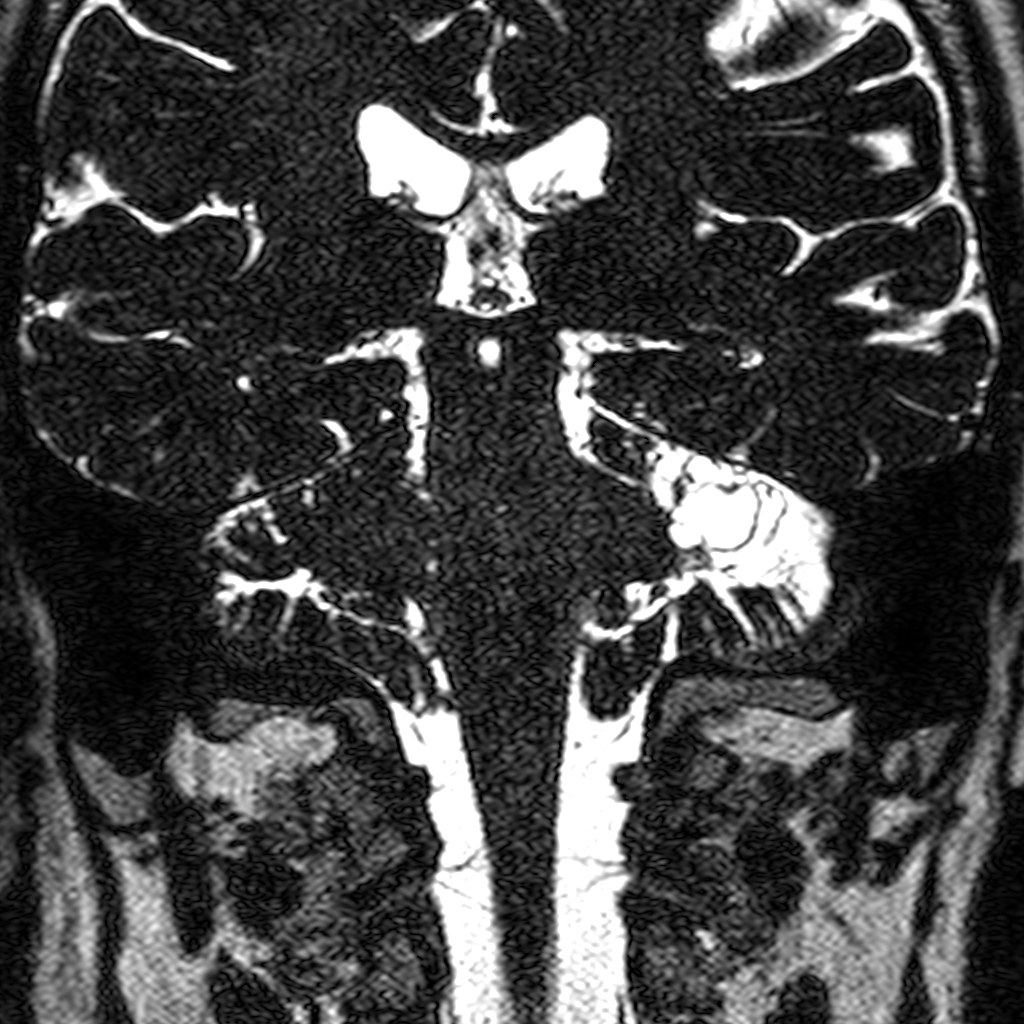
Routine clinical MRI of the inner ear region (coronal, 1.5 T), man; right side of the patient on the left.
Slice 54 of 70, heavily T2-weighted (0.6 mm spacing, numbered from anterior to posterior).
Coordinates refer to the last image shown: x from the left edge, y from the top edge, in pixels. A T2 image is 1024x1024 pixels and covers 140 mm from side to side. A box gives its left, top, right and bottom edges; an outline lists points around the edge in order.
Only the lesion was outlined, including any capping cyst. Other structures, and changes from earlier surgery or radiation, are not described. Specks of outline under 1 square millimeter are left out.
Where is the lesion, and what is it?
On the patient's left side there is a vestibular schwannoma (acoustic neuroma): box {"x1": 670, "y1": 548, "x2": 709, "y2": 558}. It measures 5.3 x 1.6 mm on this slice (longest diameter and the width at right angles to it).
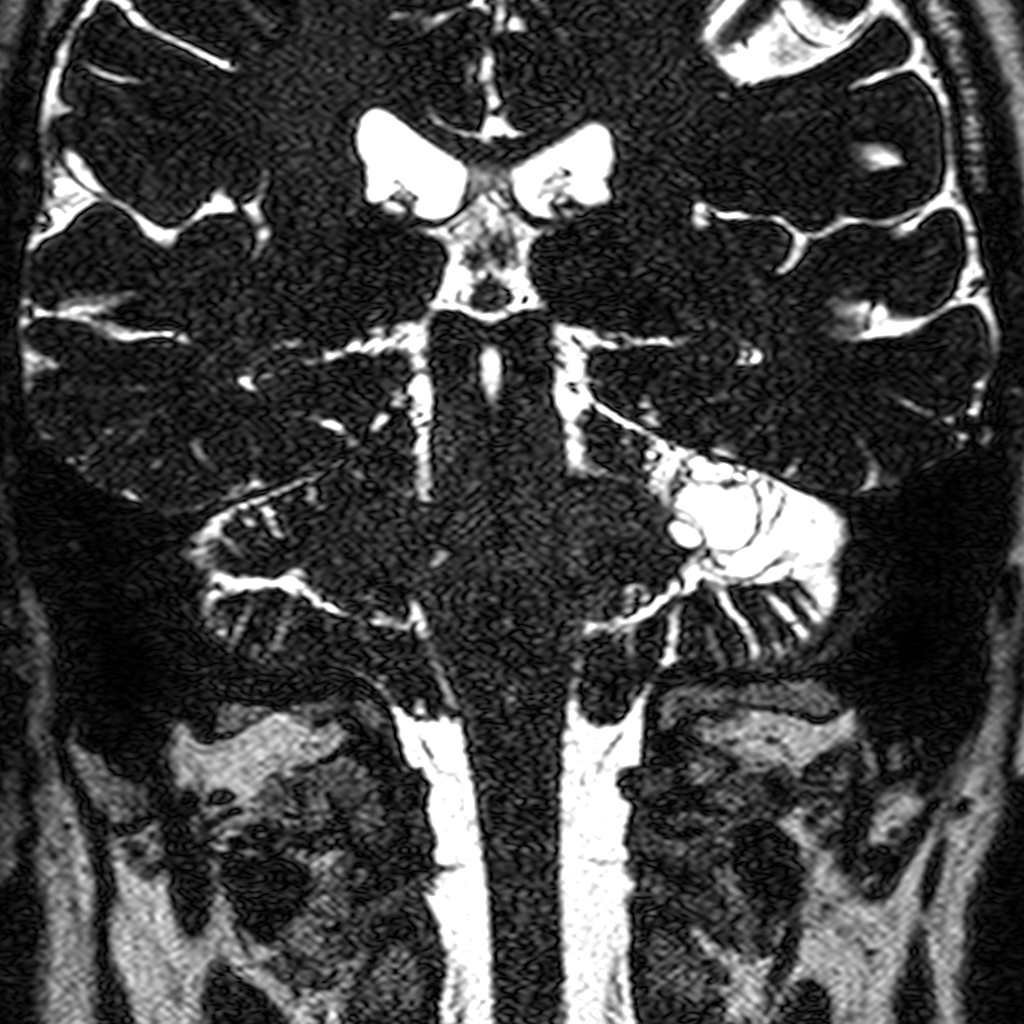
Slice 56 of 70, 1.2 mm further back.
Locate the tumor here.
Schwannoma, box {"x1": 681, "y1": 548, "x2": 710, "y2": 558}. It measures 4 x 1.6 mm on this slice (longest diameter and the width at right angles to it).
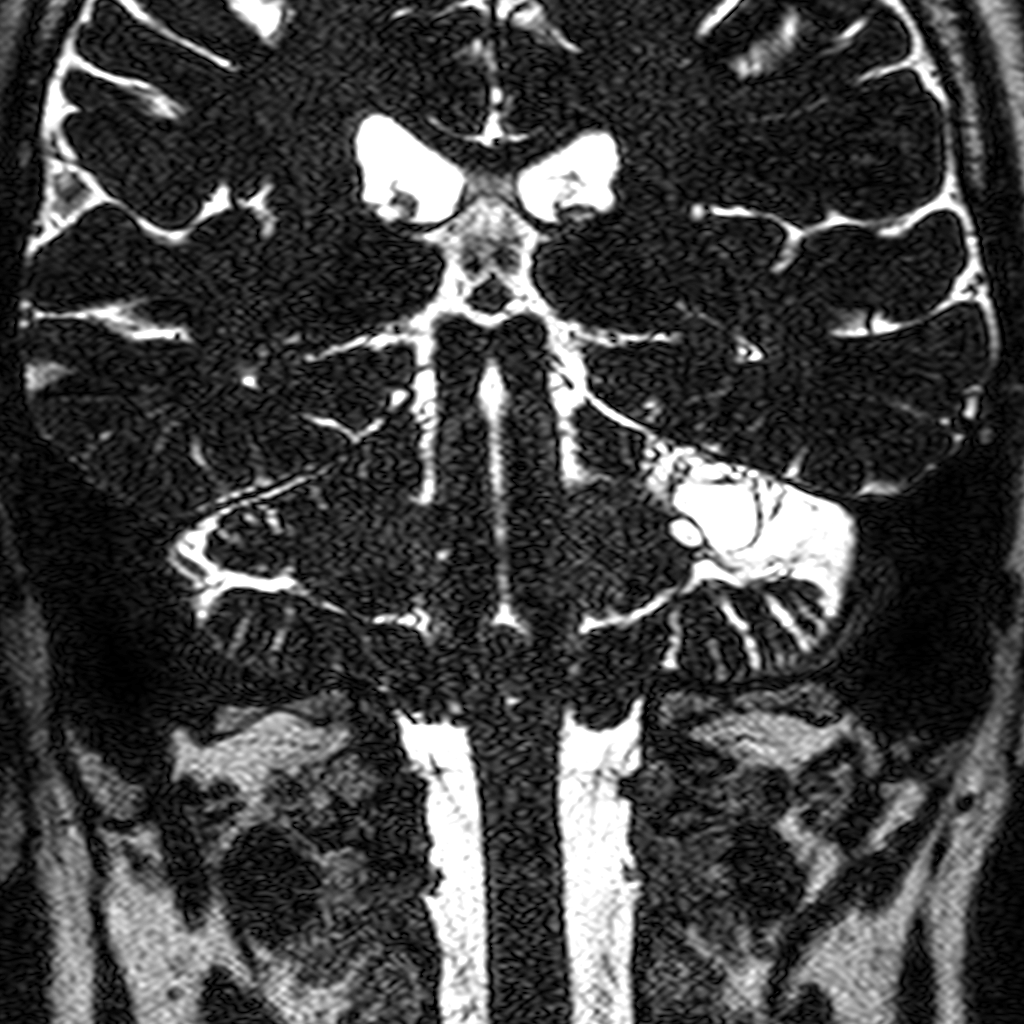
Slice 58 of 70, 1.2 mm further back.
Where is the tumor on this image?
Schwannoma, box {"x1": 693, "y1": 549, "x2": 707, "y2": 558}. It measures 2 x 1.4 mm on this slice (longest diameter and the width at right angles to it).
These levels pass through the back part of the tumor, which measures 20 mm from front to back in all.